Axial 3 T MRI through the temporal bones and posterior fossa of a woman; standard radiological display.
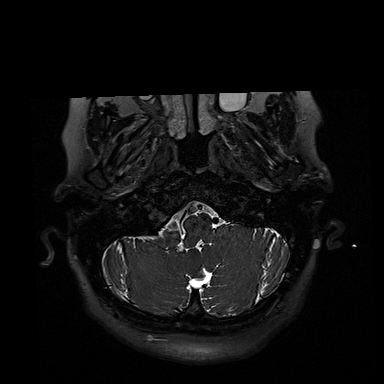
Slice 16 of 88, heavily T2-weighted (0.5 mm spacing, numbered from below).
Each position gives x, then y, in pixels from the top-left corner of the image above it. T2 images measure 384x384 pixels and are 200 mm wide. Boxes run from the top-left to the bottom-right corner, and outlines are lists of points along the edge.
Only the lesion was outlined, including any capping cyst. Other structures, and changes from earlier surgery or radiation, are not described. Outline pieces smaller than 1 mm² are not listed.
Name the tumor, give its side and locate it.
Vestibular schwannoma on the right, outline (x=178, y=222), (x=173, y=221), (x=168, y=226), (x=168, y=228), (x=164, y=231), (x=164, y=237), (x=151, y=238), (x=150, y=242), (x=160, y=245), (x=163, y=249), (x=174, y=250), (x=181, y=242), (x=178, y=229). Longest in-plane diameter 18 mm, perpendicular width 12 mm. It is darker than the cerebrospinal fluid.
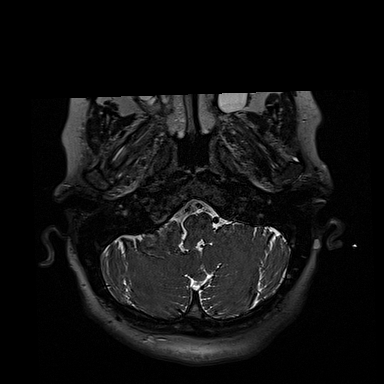
Slice 18 of 88.
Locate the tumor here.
The tumor on this image: outline (x=181, y=226), (x=177, y=221), (x=168, y=221), (x=164, y=226), (x=161, y=226), (x=150, y=236), (x=144, y=234), (x=138, y=235), (x=135, y=240), (x=136, y=247), (x=140, y=250), (x=150, y=250), (x=158, y=253), (x=163, y=252), (x=164, y=250), (x=175, y=248), (x=181, y=242), (x=183, y=236). Longest in-plane diameter 26 mm, perpendicular width 14 mm. Compared with the bright fluid it appears gray.
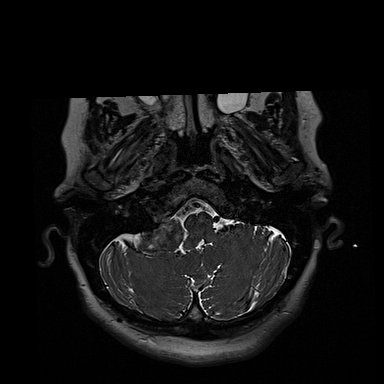
Slice 20 of 88.
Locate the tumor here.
The tumor on this image: outline (x=180, y=220), (x=178, y=218), (x=171, y=217), (x=166, y=219), (x=157, y=229), (x=151, y=230), (x=148, y=233), (x=136, y=234), (x=133, y=239), (x=134, y=246), (x=141, y=251), (x=175, y=250), (x=182, y=244), (x=184, y=237). Longest in-plane diameter 27 mm, perpendicular width 17 mm.
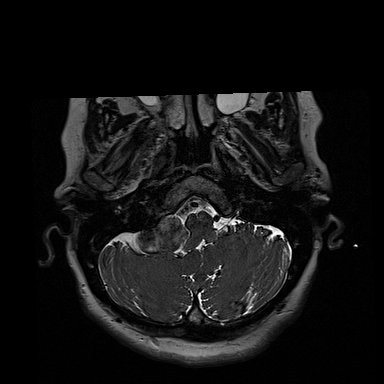
Slice 22 of 88.
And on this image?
The tumor on this image: outline (x=187, y=229), (x=183, y=227), (x=178, y=218), (x=169, y=217), (x=157, y=222), (x=150, y=229), (x=135, y=232), (x=133, y=234), (x=133, y=246), (x=135, y=250), (x=140, y=253), (x=175, y=250), (x=187, y=239). Longest in-plane diameter 30 mm, perpendicular width 17 mm. Compared with the bright fluid it appears gray.
These levels pass through the lower part of the tumor, which is 34 mm tall in all.